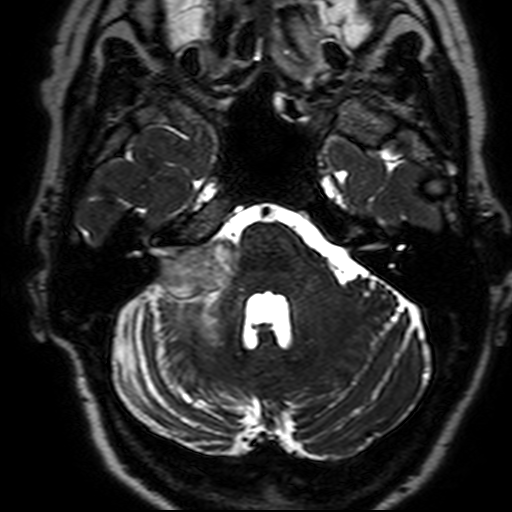
Routine clinical MRI of the inner ear region (axial, 3 T), female patient; right side of the patient on the left. The plane is angled, so extents across slices are measured along the stack.
T2-weighted 3D DRIVE, slice 50 of 76 (counted upward, 0.5 mm apart).
FINDINGS:
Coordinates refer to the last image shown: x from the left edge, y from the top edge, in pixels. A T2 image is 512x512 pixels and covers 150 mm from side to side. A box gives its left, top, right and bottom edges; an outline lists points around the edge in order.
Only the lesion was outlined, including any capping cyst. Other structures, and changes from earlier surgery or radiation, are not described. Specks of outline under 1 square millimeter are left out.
Right acoustic neuroma (vestibular schwannoma): outline (240 250), (227 238), (189 249), (177 258), (161 260), (156 280), (166 292), (182 300), (217 292), (236 276), (240 265). On this slice it is 26 mm along its longest axis and 15 mm across. Compared with the bright fluid it appears gray.
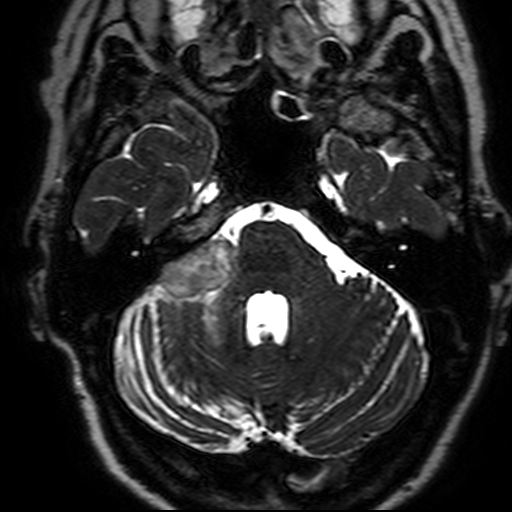
1 mm higher: slice 52/76.
The tumor on this image: outline (240 252), (227 238), (219 235), (205 241), (179 261), (165 263), (159 279), (160 284), (177 299), (190 299), (202 293), (213 293), (236 277), (241 263). On this slice it is 25 mm along its longest axis and 15 mm across.
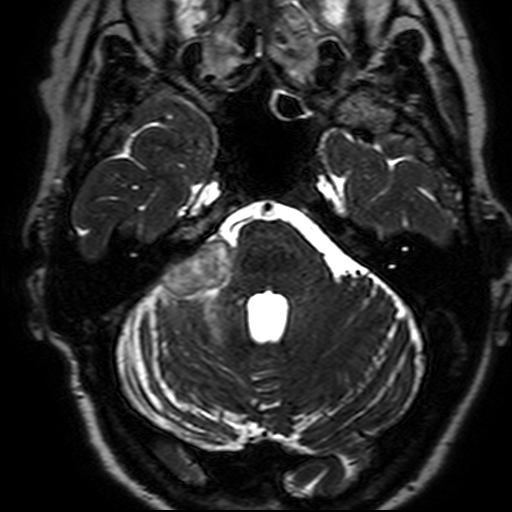
1 mm higher: slice 54/76.
The tumor on this image: outline (237 250), (223 239), (204 244), (190 257), (179 263), (170 264), (160 280), (164 287), (177 296), (188 296), (211 290), (229 278), (235 266). On this slice it is 24 mm along its longest axis and 13 mm across. Compared with the bright fluid it appears gray.
Impression:
These levels pass through the upper part of a right acoustic neuroma (vestibular schwannoma) that spans 18 mm from bottom to top.